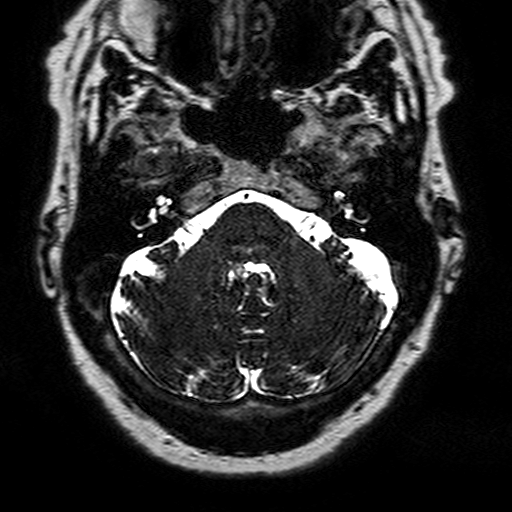
Routine MRI of the internal auditory meatuses and cerebellopontine angles, axial plane, 1.5 T, female patient. The patient's left is on the viewer's right. The slices are somewhat oblique; heights and depths follow the stack.
High-resolution T2-weighted (DRIVE), slice 42 of 85 (counted upward, 0.6 mm apart).
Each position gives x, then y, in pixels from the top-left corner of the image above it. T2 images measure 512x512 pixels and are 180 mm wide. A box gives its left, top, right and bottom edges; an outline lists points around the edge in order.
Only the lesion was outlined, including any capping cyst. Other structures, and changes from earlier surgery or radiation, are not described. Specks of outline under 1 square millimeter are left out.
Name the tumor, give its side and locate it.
Left acoustic neuroma (vestibular schwannoma): box (x1=320 y1=204 x2=340 y2=217). It measures 7.8 x 4 mm on this slice (longest diameter and the width at right angles to it).
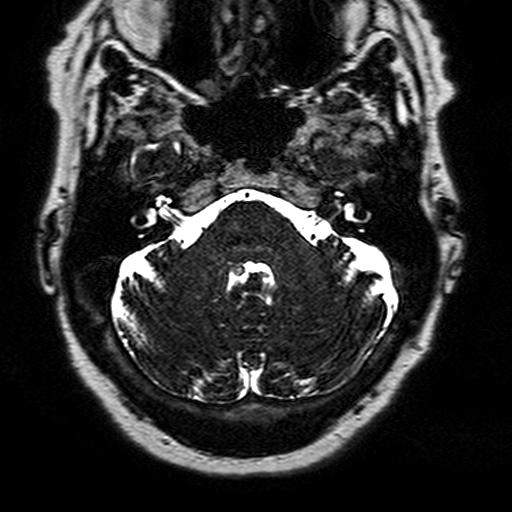
1.2 mm higher: slice 44/85.
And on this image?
The tumor on this image: box (x1=317 y1=204 x2=338 y2=220). It measures 7.6 x 5.6 mm on this slice (longest diameter and the width at right angles to it). Compared with the bright fluid it appears gray.
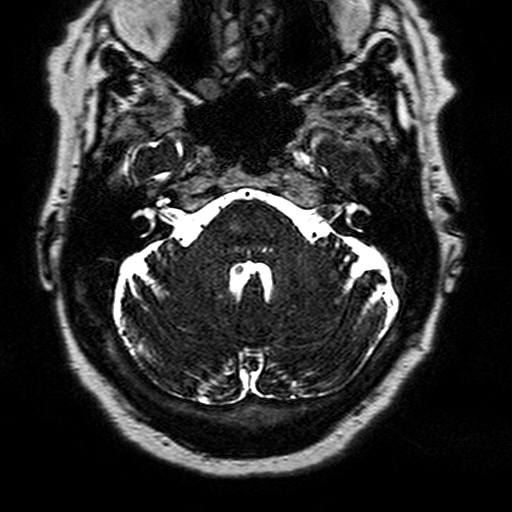
1.2 mm higher: slice 46/85.
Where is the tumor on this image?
The tumor on this image: box (x1=317 y1=205 x2=336 y2=220). It measures 6.9 x 5.8 mm on this slice (longest diameter and the width at right angles to it).
Largest axial size 7.8 x 4 mm, craniocaudal extent 4.2 mm, volume 0.10 cm³ (from the T2 outlines on all slices).